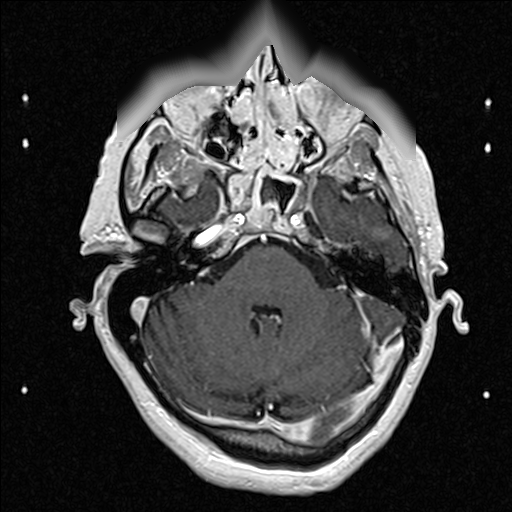
66-year-old woman. Axial 1.5 T MRI through the skull base and posterior fossa, done to plan Gamma Knife treatment; right side of the patient on the left.
Contrast-enhanced T1-weighted, slice 40 of 160 (counted upward, 1 mm apart).
Findings:
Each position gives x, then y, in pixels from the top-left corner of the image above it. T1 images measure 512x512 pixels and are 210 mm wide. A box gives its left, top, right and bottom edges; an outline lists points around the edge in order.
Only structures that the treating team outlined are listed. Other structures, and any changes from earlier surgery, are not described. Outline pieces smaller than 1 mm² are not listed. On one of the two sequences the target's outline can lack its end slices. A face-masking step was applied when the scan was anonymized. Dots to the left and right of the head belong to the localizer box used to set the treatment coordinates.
There is a right-sided vestibular schwannoma (acoustic neuroma), 3 parts, box {"left": 198, "top": 268, "right": 209, "bottom": 276}; box {"left": 190, "top": 265, "right": 197, "bottom": 268}; box {"left": 181, "top": 261, "right": 185, "bottom": 264}. The lesion enhances. This is the lowest slice with a tumor outline.
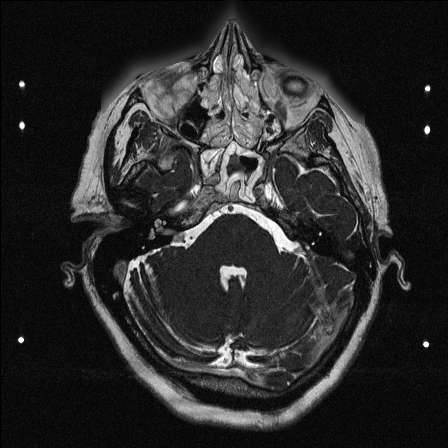
CISS, slice 38 of 80 (counted upward, 1 mm apart).
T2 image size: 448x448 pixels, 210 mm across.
The tumor on this image: outline [185,233], [184,237], [180,241], [175,241], [173,240], [174,236], [167,236], [162,233], [163,232], [162,231], [163,229], [166,227], [169,229]. Longest in-plane diameter 11 mm, perpendicular width 5.5 mm. Its signal is lower than that of CSF on this sequence.
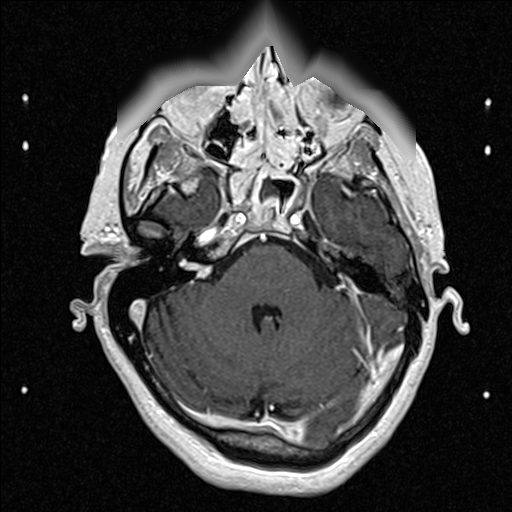
Contrast-enhanced T1-weighted image at about the same level (slice 41 of 160).
The tumor on this image: outline [211,272], [205,279], [198,278], [196,277], [197,271], [185,269], [184,268], [179,266], [179,262], [183,259], [186,259], [188,262], [196,263], [204,266], [211,266], [212,267]. Longest in-plane diameter 14 mm, perpendicular width 6.5 mm. It enhances strongly and fairly evenly.
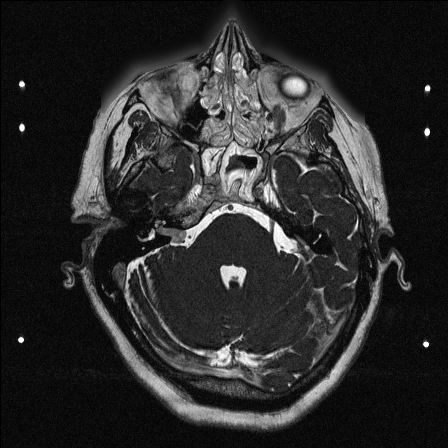
CISS, one slice higher (39/80).
The tumor on this image: outline [186,235], [185,239], [180,243], [175,243], [172,241], [171,236], [159,233], [157,231], [158,228], [160,225], [165,227], [185,230], [187,232]. Longest in-plane diameter 14 mm, perpendicular width 6.9 mm.
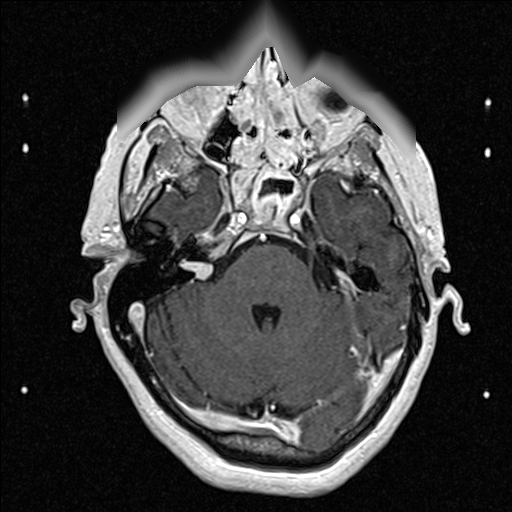
Contrast-enhanced T1-weighted image at about the same level (slice 42 of 160).
The tumor on this image: outline [212,272], [205,280], [201,280], [196,277], [195,272], [185,269], [179,265], [180,263], [183,259], [189,262], [202,262], [212,264], [213,266]. Longest in-plane diameter 14 mm, perpendicular width 7.2 mm. It enhances strongly and fairly evenly.
Summary:
Right vestibular schwannoma (acoustic neuroma), 14 x 7.2 mm at its widest on T1, 6 mm craniocaudally; volume 0.27 cm³.